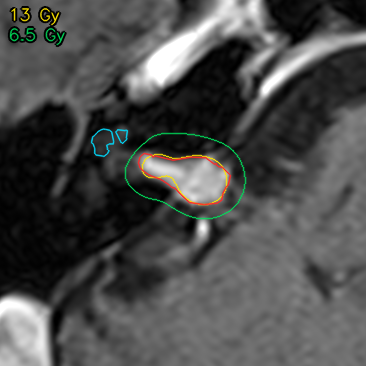
Gamma Knife treatment plan for a 69-year-old female patient, shown on enlarged axial MRI (50 mm across). The patient's right is on the left of the image.
Contrast-enhanced T1-weighted, lower part of the target.
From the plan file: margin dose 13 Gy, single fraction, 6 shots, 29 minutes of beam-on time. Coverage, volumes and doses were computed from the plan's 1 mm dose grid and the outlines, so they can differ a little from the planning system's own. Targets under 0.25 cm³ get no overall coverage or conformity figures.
Red: the target, a right vestibular schwannoma. Yellow: the 13 Gy prescription isodose line. Green: the 6.5 Gy line, half the prescription. The cyan line outlines the right cochlea. On this slice about 91% of the target is inside the prescription isodose. The cochlea lies outside the 6.5 Gy line on this slice.
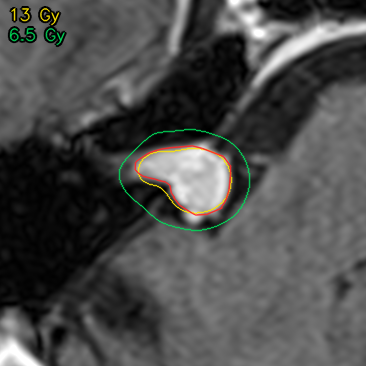
Contrast-enhanced T1-weighted, largest cross-section of the target.
On this slice about 93% of the target is inside the prescription isodose.
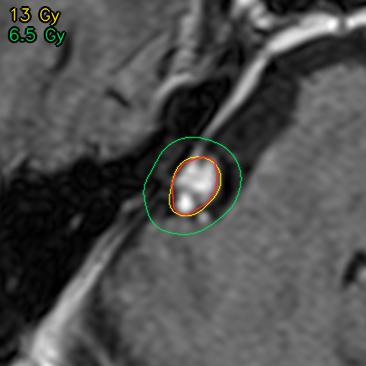
Contrast-enhanced T1-weighted, upper part of the target.
The prescription line encloses essentially the whole target on this slice.
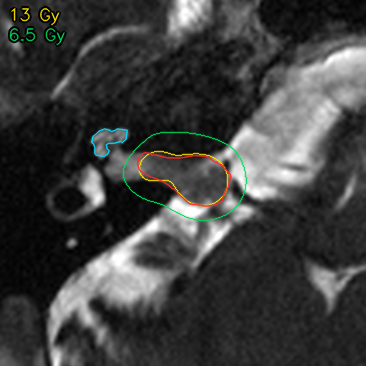
Thin-slice T2-weighted CISS, level of the cochlea.
On this slice about 96% of the target is inside the prescription isodose. The cochlea lies outside the 6.5 Gy line on this slice.
The 13 Gy line is the 50% isodose (maximum about 26 Gy). It encloses 0.53 cm³ and covers about 92% of the 0.51 cm³ target, with selectivity near 0.90, a Paddick index near 0.83 and a gradient index near 3.0.
Over all its slices, the cochlea receives a mean dose of about 1.9 Gy and a maximum of about 3.2 Gy.